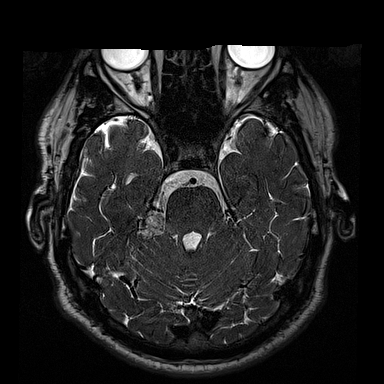
Axial 3 T MRI through the temporal bones and posterior fossa of a male patient; standard radiological display.
Slice 48 of 60, high-resolution T2-weighted (SPACE) (0.5 mm spacing, numbered from below).
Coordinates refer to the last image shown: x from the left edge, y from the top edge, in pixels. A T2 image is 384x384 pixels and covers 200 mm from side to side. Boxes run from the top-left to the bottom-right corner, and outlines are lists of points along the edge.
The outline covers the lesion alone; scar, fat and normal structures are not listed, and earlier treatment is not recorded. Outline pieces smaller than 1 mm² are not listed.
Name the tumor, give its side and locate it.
Vestibular schwannoma (acoustic neuroma) on the right, outline (149,208), (147,216), (142,225), (142,236), (145,239), (157,239), (160,236), (162,236), (166,230), (167,214), (165,212), (155,211), (153,208). On this slice it is 18 mm along its longest axis and 15 mm across. Its signal is lower than that of CSF on this sequence.
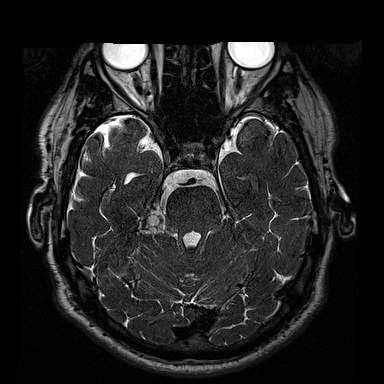
Slice 50 of 60, 1 mm higher.
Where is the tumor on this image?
Schwannoma, outline (153,208), (147,213), (147,216), (145,217), (144,230), (146,232), (151,232), (151,233), (162,233), (163,232), (163,222), (164,222), (164,217), (165,217), (164,213), (161,212), (159,210), (159,208). On this slice it is 14 mm along its longest axis and 12 mm across.
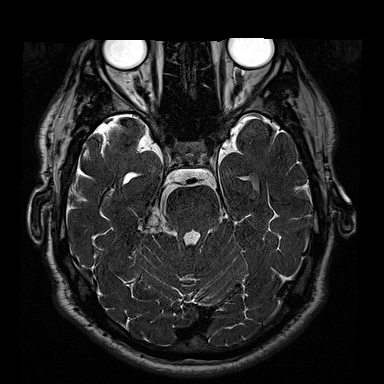
Slice 52 of 60, 1 mm higher.
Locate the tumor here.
Schwannoma, outline (155,206), (150,211), (149,219), (148,219), (147,226), (146,226), (146,230), (149,233), (158,233), (158,232), (160,232), (165,227), (165,225), (167,223), (166,219), (162,217), (162,214), (159,211), (159,209), (156,208). On this slice it is 14 mm along its longest axis and 10 mm across.
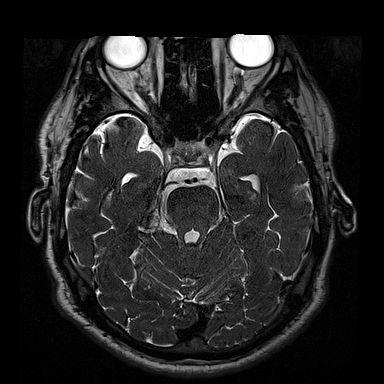
Slice 54 of 60, 1 mm higher.
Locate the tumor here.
Schwannoma, outline (153,209), (149,214), (149,219), (147,220), (147,226), (150,228), (158,228), (161,219), (160,219), (158,210). On this slice it is 10 mm along its longest axis and 7.1 mm across. It is darker than the cerebrospinal fluid. This slice clips the upper edge of the tumor.
These levels pass through the upper part of a right vestibular schwannoma (acoustic neuroma) that spans 22 mm from bottom to top.